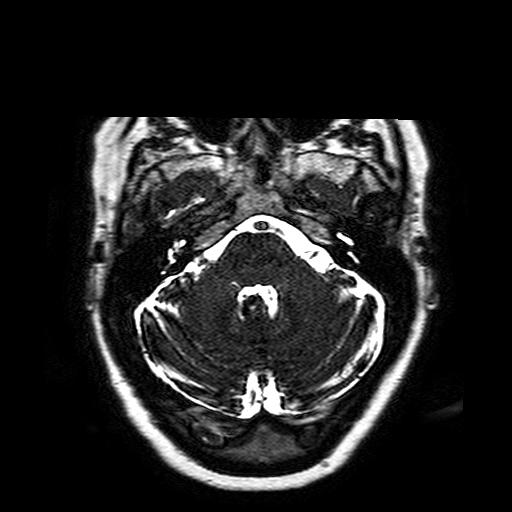
Routine clinical MRI of the inner ear region (axial, 1.5 T), woman; right side of the patient on the left.
Slice 28 of 60, T2-weighted 3D DRIVE (0.6 mm spacing, numbered from below).
Findings:
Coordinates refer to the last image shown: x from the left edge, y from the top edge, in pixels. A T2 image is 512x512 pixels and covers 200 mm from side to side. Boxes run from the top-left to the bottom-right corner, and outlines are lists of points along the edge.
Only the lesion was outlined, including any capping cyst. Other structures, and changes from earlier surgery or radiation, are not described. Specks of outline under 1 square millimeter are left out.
There is a right-sided vestibular schwannoma, box (x1=198 y1=258 x2=209 y2=268). On this slice it is 4.5 mm along its longest axis and 3.7 mm across.
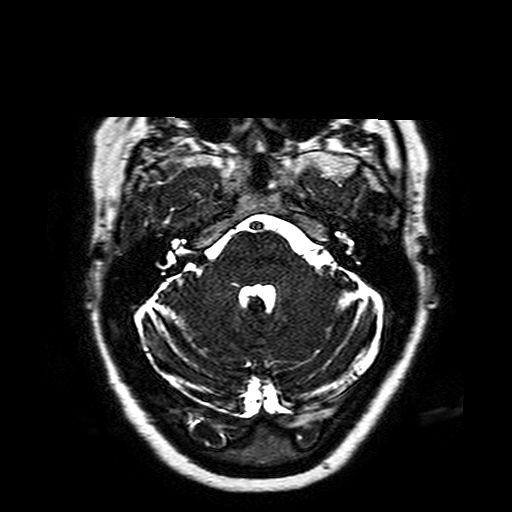
Slice 30 of 60, 1.2 mm higher.
The tumor on this image: box (x1=183 y1=254 x2=208 y2=267). On this slice it is 10 mm along its longest axis and 5 mm across.
Impression:
The tumor is at its widest on slice 30: 10 x 5 mm. Over all slices it is 9.6 mm tall, with a volume of 0.19 cm³.